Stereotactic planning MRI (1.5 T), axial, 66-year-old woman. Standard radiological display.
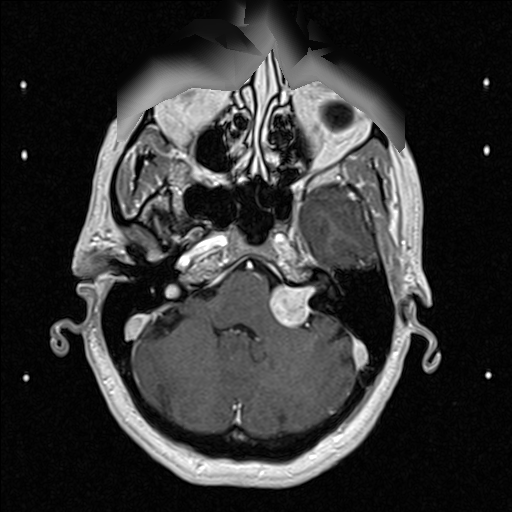
Slice 38 of 120, T1-weighted with contrast (1.5 mm spacing, numbered from below).
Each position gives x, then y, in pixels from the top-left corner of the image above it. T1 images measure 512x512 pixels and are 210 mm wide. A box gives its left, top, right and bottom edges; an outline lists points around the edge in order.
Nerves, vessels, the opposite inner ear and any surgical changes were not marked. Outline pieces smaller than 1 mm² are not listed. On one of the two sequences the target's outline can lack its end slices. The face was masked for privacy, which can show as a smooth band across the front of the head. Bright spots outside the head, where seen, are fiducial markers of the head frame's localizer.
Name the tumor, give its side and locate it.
Vestibular schwannoma (acoustic neuroma) on the left, box {"x1": 269, "y1": 284, "x2": 316, "y2": 327}. Longest in-plane diameter 21 mm, perpendicular width 18 mm. The lesion enhances fairly homogeneously.
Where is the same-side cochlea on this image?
The left cochlea: 2 parts, box {"x1": 321, "y1": 274, "x2": 330, "y2": 283}; box {"x1": 317, "y1": 274, "x2": 321, "y2": 278}.
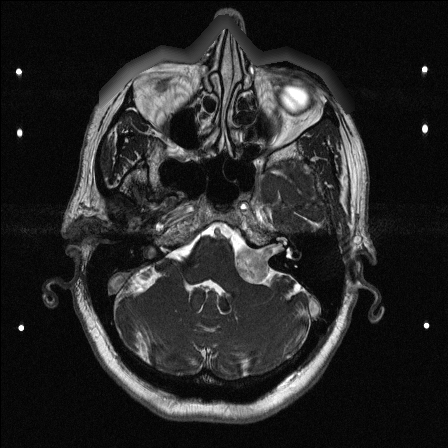
The matching thin-slice T2-weighted CISS slice (28 of 80).
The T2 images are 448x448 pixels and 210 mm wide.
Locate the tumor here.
The tumor on this image: box {"x1": 234, "y1": 246, "x2": 275, "y2": 284}. Longest in-plane diameter 21 mm, perpendicular width 18 mm. Its signal is lower than that of CSF on this sequence.
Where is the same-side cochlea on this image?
The left cochlea: box {"x1": 276, "y1": 237, "x2": 287, "y2": 245}.
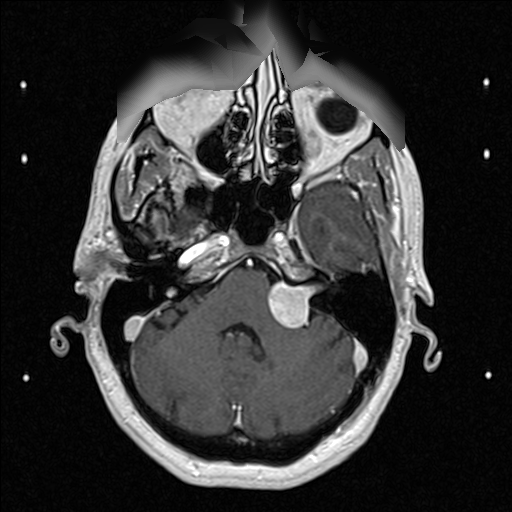
Next slice up, T1-weighted with contrast (39 of 120).
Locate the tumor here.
The tumor on this image: box {"x1": 268, "y1": 281, "x2": 316, "y2": 328}. Longest in-plane diameter 22 mm, perpendicular width 21 mm. Enhancement is strong and mostly uniform.
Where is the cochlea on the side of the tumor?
The left cochlea: box {"x1": 321, "y1": 275, "x2": 328, "y2": 281}.
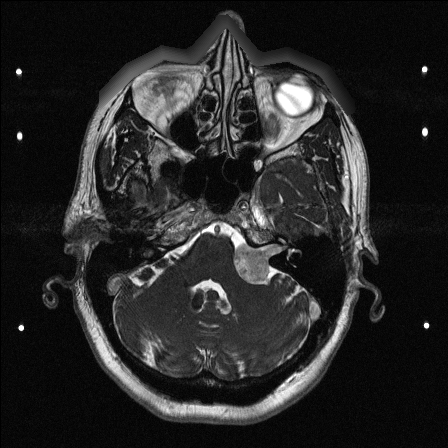
The matching thin-slice T2-weighted CISS slice (29 of 80).
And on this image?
The tumor on this image: box {"x1": 233, "y1": 243, "x2": 275, "y2": 285}. Longest in-plane diameter 21 mm, perpendicular width 21 mm.
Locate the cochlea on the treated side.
The left cochlea: box {"x1": 279, "y1": 238, "x2": 286, "y2": 243}.
These levels pass through the lower part of the tumor, which is 21 mm tall in all.
The shortest distance from the tumor to the cochlea, over all slices, is 3.6 mm.